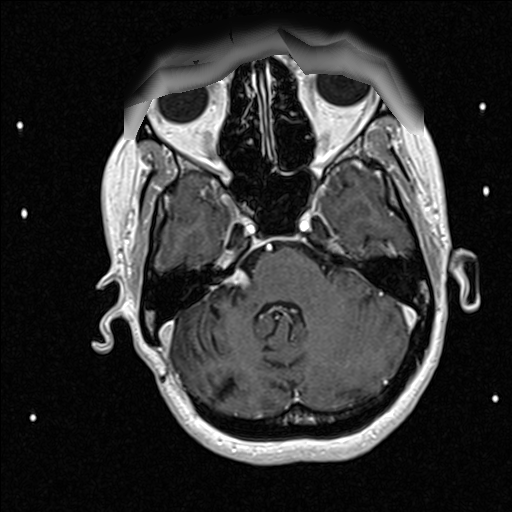
Stereotactic planning MRI (1.5 T), axial, 46-year-old woman. Standard radiological display.
Contrast-enhanced T1-weighted, slice 39 of 120 (counted upward, 1.5 mm apart).
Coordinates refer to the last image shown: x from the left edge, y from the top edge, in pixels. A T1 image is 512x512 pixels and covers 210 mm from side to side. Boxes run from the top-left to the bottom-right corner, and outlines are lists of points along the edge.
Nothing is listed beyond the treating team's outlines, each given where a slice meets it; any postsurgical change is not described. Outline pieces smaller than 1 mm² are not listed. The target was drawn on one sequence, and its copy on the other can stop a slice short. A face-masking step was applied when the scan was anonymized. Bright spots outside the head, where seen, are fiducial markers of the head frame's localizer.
On the patient's right side there is a vestibular schwannoma: box (x1=222 y1=270 x2=250 y2=289). On this slice it is 11 mm along its longest axis and 7.8 mm across. It enhances strongly and fairly evenly.
This level passes through the upper part of a right vestibular schwannoma that spans 12 mm from bottom to top.